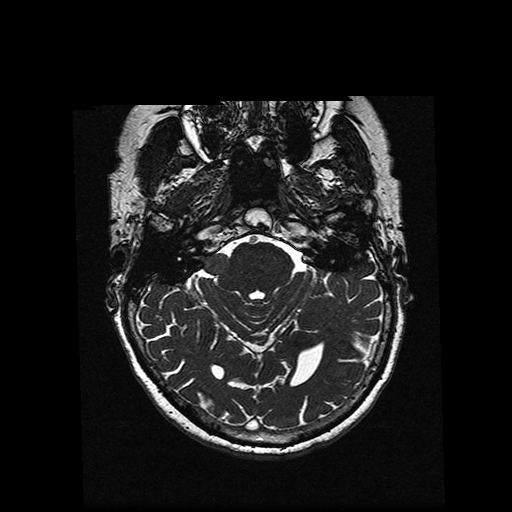
Axial MRI of the internal auditory canals at 1.5 T in a woman, from routine clinical care. The patient's right is on the left of the image.
FIESTA, slice 82 of 144 (counted upward, 0.4 mm apart).
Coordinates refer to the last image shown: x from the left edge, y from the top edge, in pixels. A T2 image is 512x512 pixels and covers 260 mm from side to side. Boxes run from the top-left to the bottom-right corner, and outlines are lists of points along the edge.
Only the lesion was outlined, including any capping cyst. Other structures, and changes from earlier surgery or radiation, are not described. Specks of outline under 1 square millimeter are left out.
Right vestibular schwannoma (acoustic neuroma): outline (225, 254), (219, 253), (211, 256), (202, 256), (200, 260), (204, 262), (205, 271), (208, 274), (214, 276), (227, 275), (231, 269), (231, 263), (229, 262), (228, 257). Longest in-plane diameter 17 mm, perpendicular width 12 mm. Its signal is lower than that of CSF on this sequence.
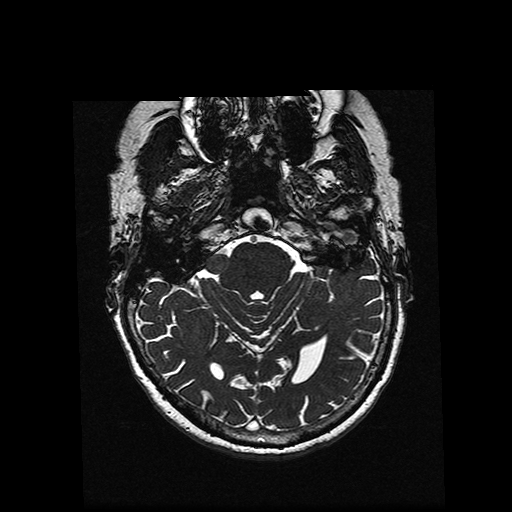
Slice 85 of 144.
Schwannoma, outline (206, 259), (207, 271), (210, 273), (213, 273), (213, 274), (223, 273), (230, 266), (230, 259), (226, 255), (223, 255), (223, 254), (214, 254), (211, 257). Longest in-plane diameter 13 mm, perpendicular width 11 mm.
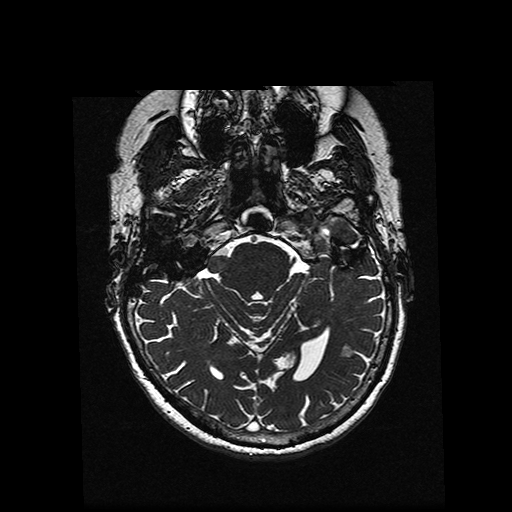
Slice 88 of 144.
Schwannoma, outline (208, 261), (208, 270), (211, 273), (225, 272), (232, 266), (232, 259), (228, 258), (227, 256), (213, 256), (213, 257), (210, 257), (210, 259). Longest in-plane diameter 13 mm, perpendicular width 10 mm. Its signal is lower than that of CSF on this sequence.
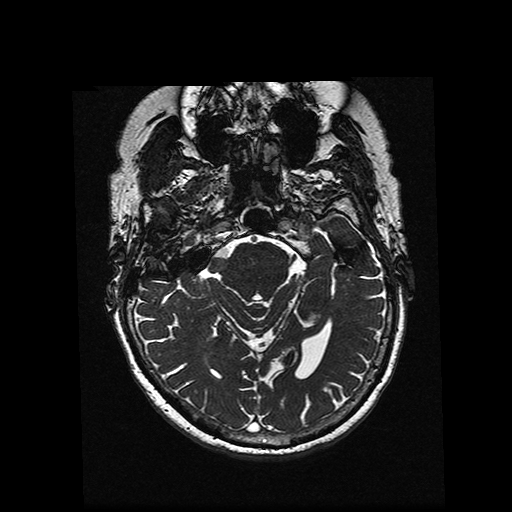
Slice 91 of 144.
Schwannoma, outline (209, 271), (211, 272), (211, 274), (226, 272), (230, 268), (230, 261), (226, 258), (223, 258), (223, 257), (214, 257), (214, 258), (212, 258), (211, 266), (209, 267). Longest in-plane diameter 12 mm, perpendicular width 9.4 mm.
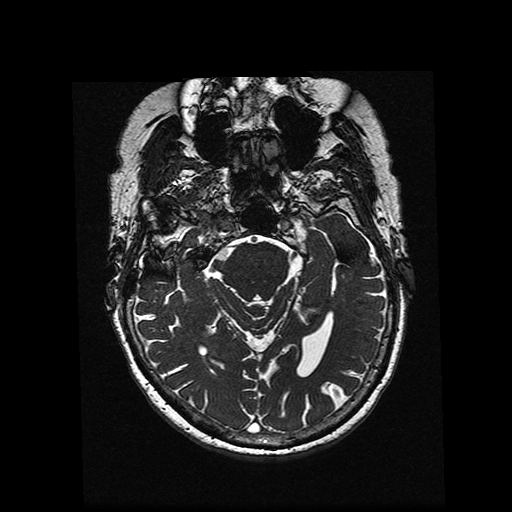
Slice 94 of 144.
Schwannoma, outline (214, 259), (214, 263), (210, 265), (208, 271), (209, 272), (219, 271), (219, 272), (223, 273), (223, 271), (226, 269), (226, 266), (224, 265), (224, 263), (221, 260). Longest in-plane diameter 9.4 mm, perpendicular width 8 mm. Its signal is lower than that of CSF on this sequence.
These levels pass through the upper part of a right vestibular schwannoma (acoustic neuroma) that spans 14 mm from bottom to top.